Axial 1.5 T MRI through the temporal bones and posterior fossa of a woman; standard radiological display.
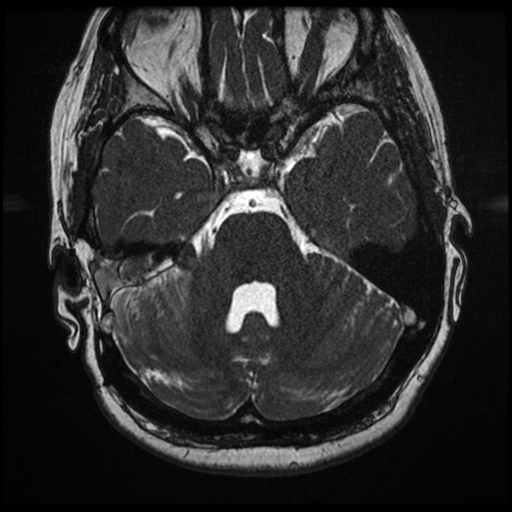
High-resolution T2-weighted (FIESTA) image, slice 75/116 from the bottom; slice spacing 0.5 mm.
Findings:
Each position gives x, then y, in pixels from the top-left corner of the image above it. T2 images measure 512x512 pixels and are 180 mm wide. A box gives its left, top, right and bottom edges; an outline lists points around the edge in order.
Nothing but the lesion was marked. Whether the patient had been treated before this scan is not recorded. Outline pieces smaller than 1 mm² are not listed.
Vestibular schwannoma (acoustic neuroma) on the right, box x1=173, y1=244, x2=197, y2=270. It measures 9.4 x 8.4 mm on this slice (longest diameter and the width at right angles to it). It is darker than the cerebrospinal fluid.
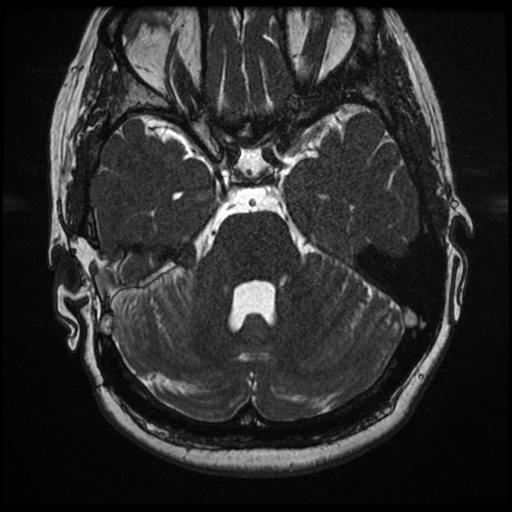
Slice 77 of 116, 1 mm higher.
Schwannoma, box x1=177, y1=244, x2=197, y2=268. It measures 9.1 x 7 mm on this slice (longest diameter and the width at right angles to it). Compared with the bright fluid it appears gray.
Summary:
These levels pass through the upper part of the tumor, which is 18 mm tall in all.